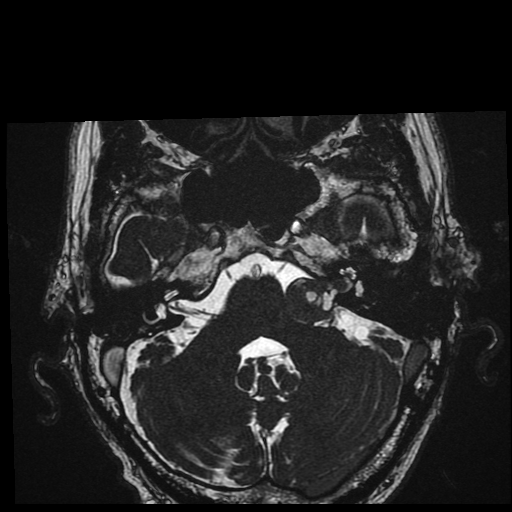
Routine clinical MRI of the inner ear region (axial, 1.5 T), man; right side of the patient on the left.
Heavily T2-weighted 3D FIESTA, slice 30 of 64 (counted upward, 0.5 mm apart).
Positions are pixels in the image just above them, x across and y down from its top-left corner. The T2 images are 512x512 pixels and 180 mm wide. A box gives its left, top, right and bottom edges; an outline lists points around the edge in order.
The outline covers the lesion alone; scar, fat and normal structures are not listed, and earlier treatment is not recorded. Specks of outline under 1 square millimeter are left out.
Left vestibular schwannoma (acoustic neuroma): outline (296,277), (287,287), (286,308), (292,319), (300,323), (315,323), (329,318), (333,313), (336,298), (346,290), (345,279). On this slice it is 23 mm along its longest axis and 18 mm across. Its signal is lower than that of CSF on this sequence.
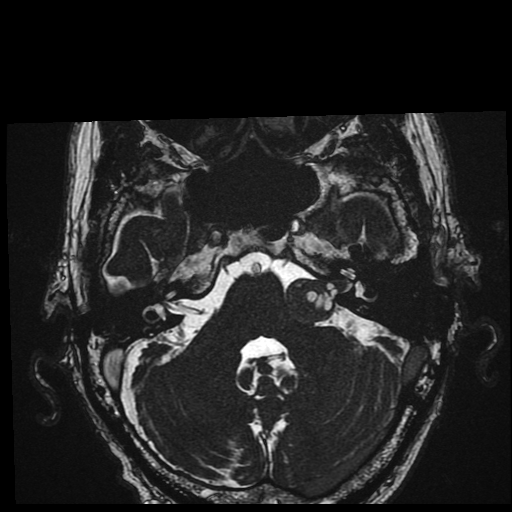
Slice 32 of 64.
The tumor on this image: outline (288,286), (286,291), (288,311), (295,321), (305,324), (330,317), (335,310), (335,296), (341,290), (346,289), (346,281), (343,278), (336,280), (298,278). On this slice it is 23 mm along its longest axis and 18 mm across. It is darker than the cerebrospinal fluid.
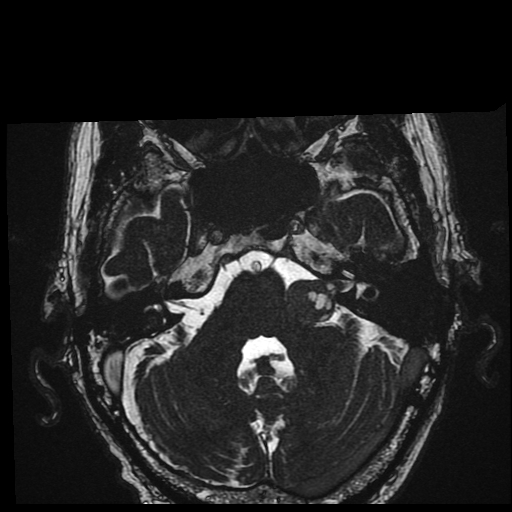
Slice 34 of 64.
The tumor on this image: outline (288,286), (285,304), (291,321), (297,325), (312,326), (328,320), (334,313), (335,298), (345,283), (343,280), (299,279). On this slice it is 23 mm along its longest axis and 18 mm across.
These levels pass through the middle part of a left vestibular schwannoma (acoustic neuroma) that spans 17 mm from bottom to top.